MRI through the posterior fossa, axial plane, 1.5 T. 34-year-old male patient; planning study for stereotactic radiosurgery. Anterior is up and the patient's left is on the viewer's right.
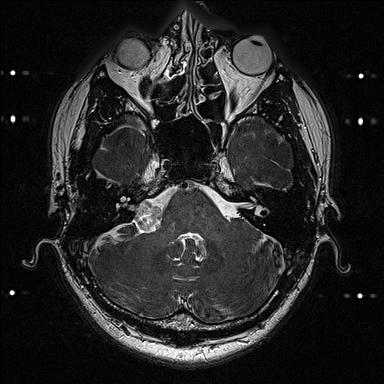
T2-weighted 3D turbo spin-echo image, slice 18/40 from the bottom; slice spacing 1.5 mm.
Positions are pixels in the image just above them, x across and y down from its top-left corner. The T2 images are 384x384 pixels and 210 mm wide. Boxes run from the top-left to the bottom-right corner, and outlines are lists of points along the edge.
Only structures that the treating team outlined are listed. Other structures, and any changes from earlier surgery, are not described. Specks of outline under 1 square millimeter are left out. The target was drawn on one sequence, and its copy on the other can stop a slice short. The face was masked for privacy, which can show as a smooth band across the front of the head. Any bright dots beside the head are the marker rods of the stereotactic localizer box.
On the patient's right side there is a vestibular schwannoma: box (x1=134 y1=200 x2=162 y2=233). On this slice it is 19 mm along its longest axis and 15 mm across.
Cochlea on the right, 2 parts, box (x1=120 y1=196 x2=126 y2=202); box (x1=127 y1=198 x2=130 y2=201).
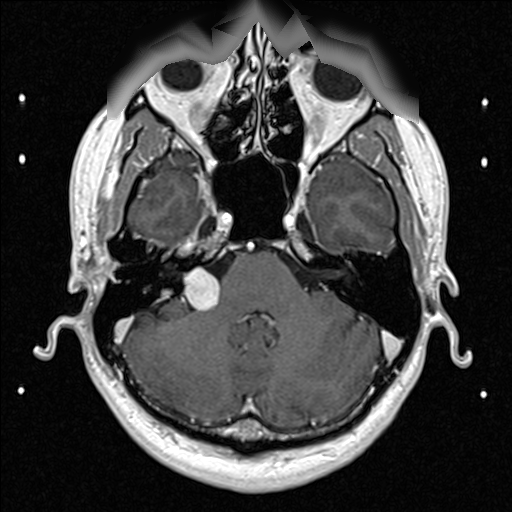
The matching contrast-enhanced T1-weighted slice (39 of 120).
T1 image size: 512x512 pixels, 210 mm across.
The tumor on this image: box (x1=184 y1=267 x2=220 y2=311). On this slice it is 18 mm along its longest axis and 15 mm across. It enhances strongly and fairly evenly.
Cochlea on the right, 2 parts, box (x1=164 y1=263 x2=173 y2=271); box (x1=173 y1=264 x2=178 y2=269).
This level passes through the lower part of a right vestibular schwannoma that spans 15 mm from bottom to top.
At their closest over all slices, the outlines of the tumor and the cochlea are 3.9 mm apart.